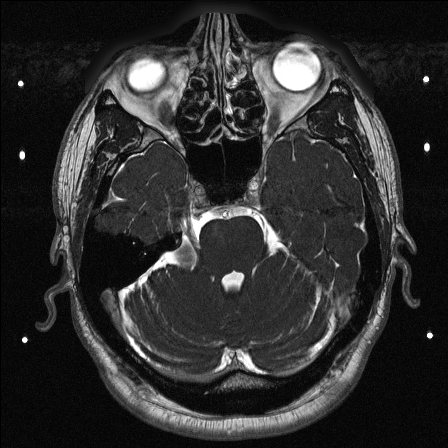
Axial MRI of the head at 1.5 T in a 40-year-old man, acquired for Gamma Knife radiosurgery planning. The patient's right is on the left of the image.
Slice 19 of 80, heavily T2-weighted 3D CISS (1.5 mm spacing, numbered from below).
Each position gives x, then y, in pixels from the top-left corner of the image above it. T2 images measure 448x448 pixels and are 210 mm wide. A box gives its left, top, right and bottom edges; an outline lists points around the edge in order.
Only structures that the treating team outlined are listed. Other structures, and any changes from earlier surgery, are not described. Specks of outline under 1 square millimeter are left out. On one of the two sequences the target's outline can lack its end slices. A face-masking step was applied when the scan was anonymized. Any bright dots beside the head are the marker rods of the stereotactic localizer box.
Vestibular schwannoma (acoustic neuroma) on the right, box {"x1": 177, "y1": 245, "x2": 196, "y2": 268}. On this slice it is 11 mm along its longest axis and 8.7 mm across. Its signal is lower than that of CSF on this sequence.
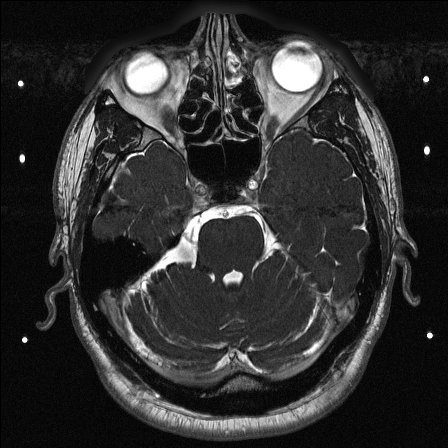
Heavily T2-weighted 3D CISS, one slice higher (20/80).
Schwannoma, box {"x1": 182, "y1": 251, "x2": 191, "y2": 262}. On this slice it is 4.9 mm along its longest axis and 4.5 mm across.
These levels pass through the upper part of the tumor, which is 16 mm tall in all.